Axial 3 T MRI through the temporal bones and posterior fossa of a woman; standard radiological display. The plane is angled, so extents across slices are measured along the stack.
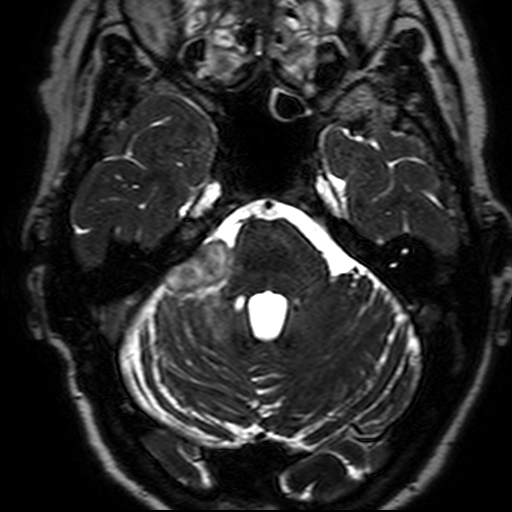
High-resolution T2-weighted (DRIVE) image, slice 56/76 from the bottom; slice spacing 0.5 mm.
Findings:
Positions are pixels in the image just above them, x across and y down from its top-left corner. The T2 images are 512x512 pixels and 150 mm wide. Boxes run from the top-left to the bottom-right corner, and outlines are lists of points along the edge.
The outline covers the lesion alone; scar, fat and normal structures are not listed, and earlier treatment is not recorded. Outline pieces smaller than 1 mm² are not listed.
Right vestibular schwannoma: box left=166, top=239, right=236, bottom=294. Longest in-plane diameter 22 mm, perpendicular width 12 mm. It is darker than the cerebrospinal fluid.
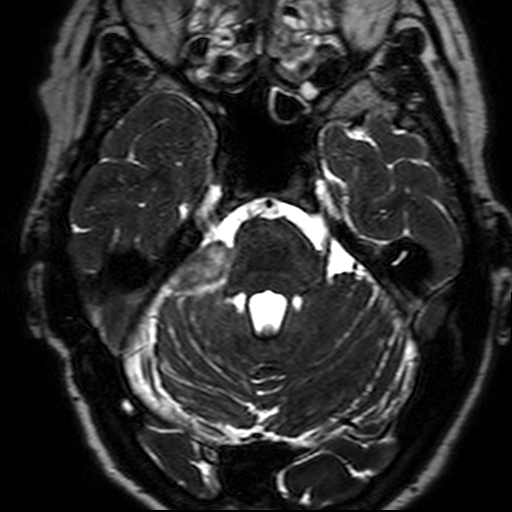
Slice 58 of 76, 1 mm higher.
The tumor on this image: box left=170, top=240, right=237, bottom=292. Longest in-plane diameter 22 mm, perpendicular width 11 mm.
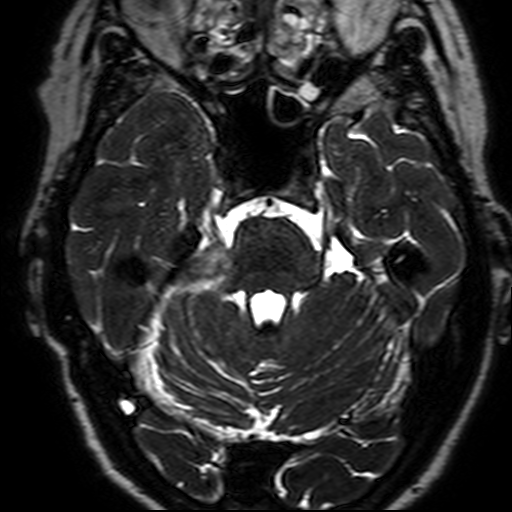
Slice 60 of 76, 1 mm higher.
The tumor on this image: box left=190, top=243, right=235, bottom=279. Longest in-plane diameter 14 mm, perpendicular width 9.5 mm. Compared with the bright fluid it appears gray.
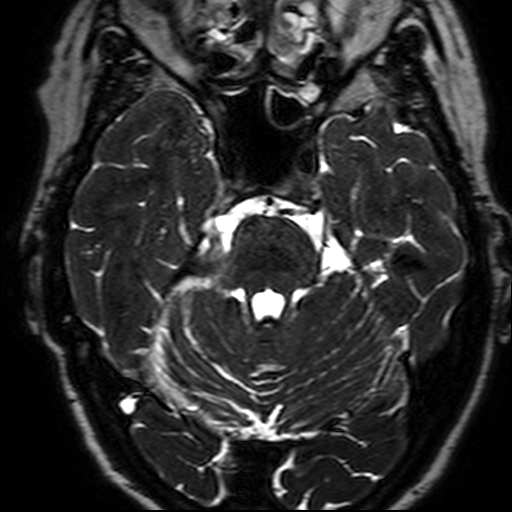
Slice 62 of 76, 1 mm higher.
The tumor on this image: box left=195, top=251, right=222, bottom=279. Longest in-plane diameter 10 mm, perpendicular width 6.9 mm. Its signal is lower than that of CSF on this sequence.
Summary:
These levels pass through the upper part of the tumor, which is 18 mm tall in all.